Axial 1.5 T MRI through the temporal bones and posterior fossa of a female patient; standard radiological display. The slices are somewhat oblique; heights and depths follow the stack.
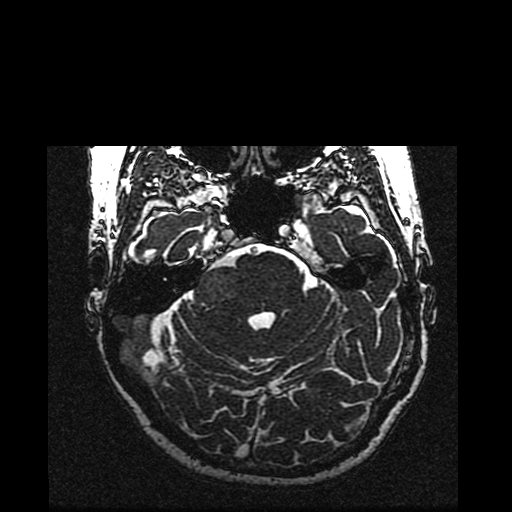
Slice 74 of 116, FIESTA (0.4 mm spacing, numbered from below).
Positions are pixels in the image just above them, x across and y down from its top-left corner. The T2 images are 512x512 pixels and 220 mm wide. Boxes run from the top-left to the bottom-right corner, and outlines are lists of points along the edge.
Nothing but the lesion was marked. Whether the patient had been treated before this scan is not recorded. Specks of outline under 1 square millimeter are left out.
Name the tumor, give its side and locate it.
There is a right-sided vestibular schwannoma, outline (233 256), (228 256), (224 261), (216 264), (213 268), (201 275), (201 282), (195 289), (195 297), (198 302), (215 304), (230 300), (242 290), (241 270), (235 263). On this slice it is 25 mm along its longest axis and 18 mm across. Its signal is lower than that of CSF on this sequence.
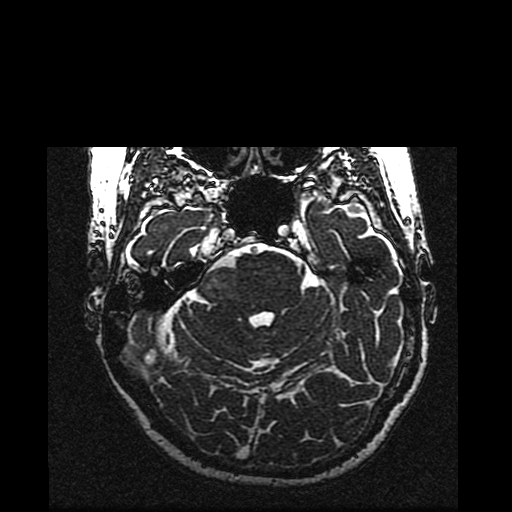
Slice 77 of 116.
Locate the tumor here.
Schwannoma, outline (234 256), (228 255), (221 263), (214 266), (208 274), (204 275), (202 283), (197 288), (198 292), (203 294), (205 299), (212 303), (219 303), (226 300), (238 289), (238 276), (236 270), (237 259). On this slice it is 22 mm along its longest axis and 16 mm across.
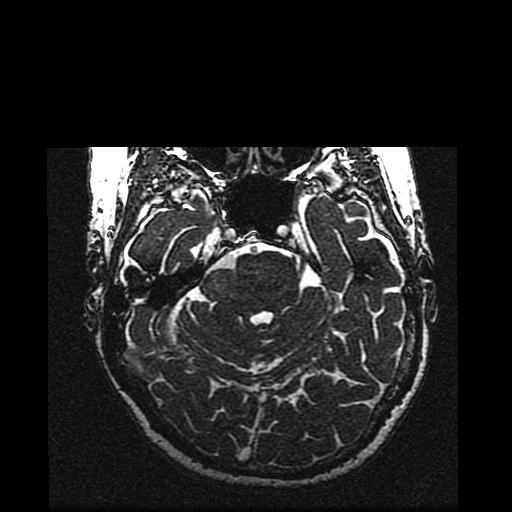
Slice 80 of 116.
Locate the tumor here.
Schwannoma, outline (233 255), (228 255), (218 260), (212 268), (205 273), (200 283), (201 291), (208 295), (212 300), (219 300), (221 302), (223 299), (232 298), (235 295), (237 286), (237 261). On this slice it is 21 mm along its longest axis and 16 mm across.
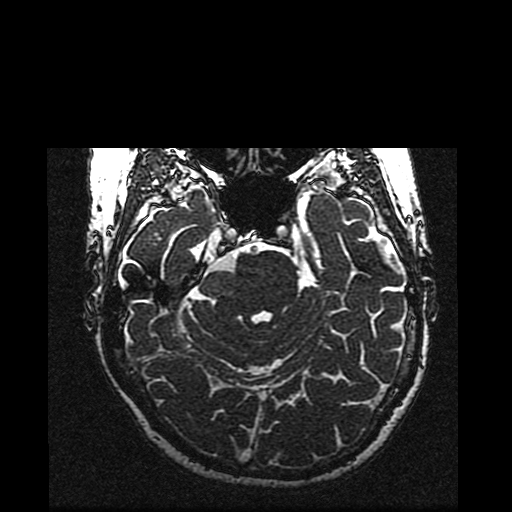
Slice 83 of 116.
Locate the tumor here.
Schwannoma, outline (232 254), (209 270), (206 279), (199 287), (202 294), (211 298), (218 298), (222 295), (226 295), (228 297), (230 294), (235 292), (237 287), (237 260). On this slice it is 21 mm along its longest axis and 14 mm across.
These levels pass through the middle part of the tumor, which is 22 mm tall in all.